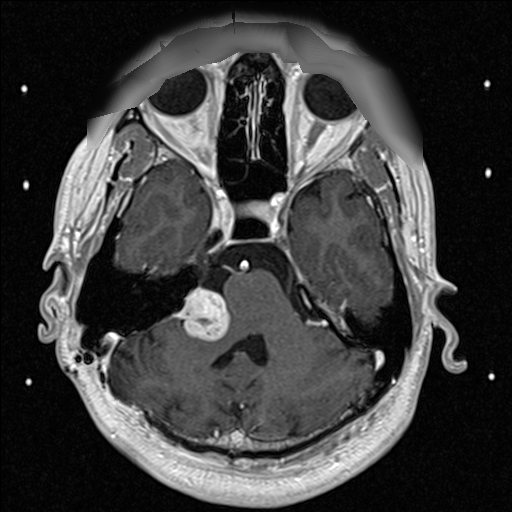
Stereotactic planning MRI (1.5 T), axial, 33-year-old man. Standard radiological display.
Contrast-enhanced T1-weighted 3D gradient-echo, slice 38 of 120 (counted upward, 1.5 mm apart).
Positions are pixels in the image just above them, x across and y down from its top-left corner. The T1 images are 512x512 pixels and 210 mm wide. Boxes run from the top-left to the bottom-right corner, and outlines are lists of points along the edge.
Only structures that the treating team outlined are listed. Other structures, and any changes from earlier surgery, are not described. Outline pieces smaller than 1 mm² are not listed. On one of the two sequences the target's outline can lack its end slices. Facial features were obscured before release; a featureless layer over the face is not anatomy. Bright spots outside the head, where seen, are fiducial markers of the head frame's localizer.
There is a right-sided acoustic neuroma (vestibular schwannoma), outline (x=180, y=318), (x=186, y=297), (x=198, y=287), (x=221, y=295), (x=226, y=302), (x=230, y=316), (x=226, y=334), (x=216, y=341), (x=189, y=336), (x=184, y=328), (x=184, y=319). On this slice it is 23 mm along its longest axis and 20 mm across. It enhances and is brighter than brain.
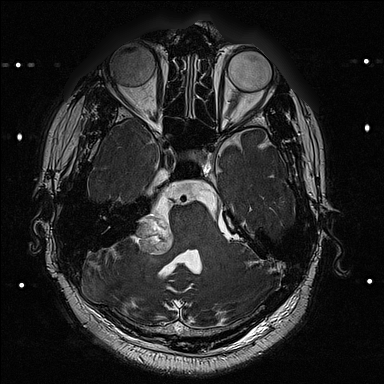
High-resolution T2-weighted image at about the same level (slice 29 of 40).
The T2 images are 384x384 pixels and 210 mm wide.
Tumor: outline (x=173, y=235), (x=169, y=248), (x=162, y=254), (x=142, y=249), (x=138, y=244), (x=138, y=237), (x=135, y=237), (x=140, y=221), (x=149, y=214), (x=166, y=220), (x=170, y=225). On this slice it is 23 mm along its longest axis and 20 mm across.
This level passes through the middle part of a right acoustic neuroma (vestibular schwannoma) that spans 22 mm from bottom to top.